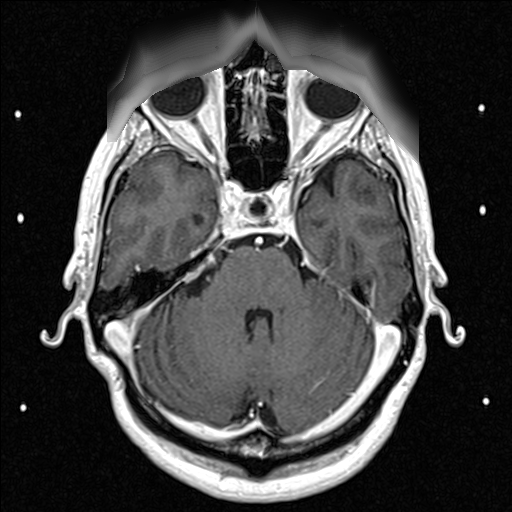
Axial MRI of the head at 1.5 T in a 63-year-old female patient, acquired for Gamma Knife radiosurgery planning. The patient's right is on the left of the image.
Slice 42 of 120, post-gadolinium T1-weighted (1.5 mm spacing, numbered from below).
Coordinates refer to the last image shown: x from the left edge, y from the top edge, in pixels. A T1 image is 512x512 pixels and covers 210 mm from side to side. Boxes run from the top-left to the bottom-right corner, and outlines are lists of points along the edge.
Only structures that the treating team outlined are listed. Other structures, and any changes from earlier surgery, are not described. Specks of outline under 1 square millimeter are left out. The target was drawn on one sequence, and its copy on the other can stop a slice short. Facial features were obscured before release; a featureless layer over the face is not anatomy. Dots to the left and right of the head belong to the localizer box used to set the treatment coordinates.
There is a right-sided vestibular schwannoma (acoustic neuroma), outline [184, 282], [184, 277], [191, 272], [194, 271], [199, 264], [201, 263], [206, 264], [205, 269], [198, 278], [189, 282]. Longest in-plane diameter 12 mm, perpendicular width 4 mm. It enhances and is brighter than brain.
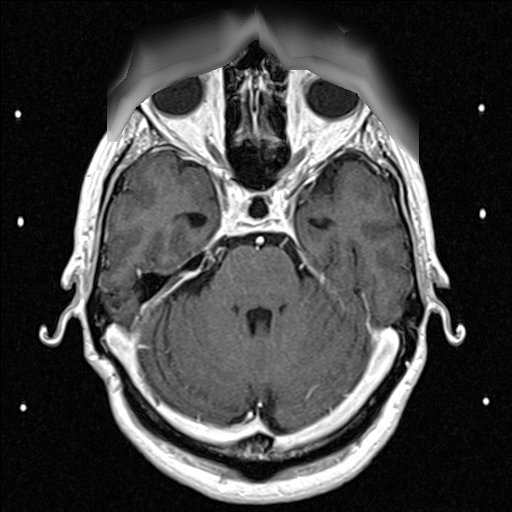
Post-gadolinium T1-weighted, one slice higher (43/120).
The tumor on this image: box left=188, top=270, right=200, bottom=278. Longest in-plane diameter 5.5 mm, perpendicular width 2.6 mm. This is the highest slice with a tumor outline.
These levels pass through the upper part of the tumor, which is 10 mm tall in all.